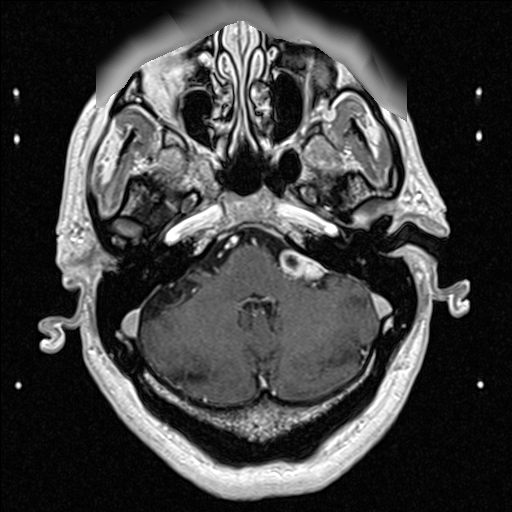
Stereotactic planning MRI (1.5 T), axial, 68-year-old female patient. Standard radiological display.
Contrast-enhanced T1-weighted image, slice 37/120 from the bottom; slice spacing 1.5 mm.
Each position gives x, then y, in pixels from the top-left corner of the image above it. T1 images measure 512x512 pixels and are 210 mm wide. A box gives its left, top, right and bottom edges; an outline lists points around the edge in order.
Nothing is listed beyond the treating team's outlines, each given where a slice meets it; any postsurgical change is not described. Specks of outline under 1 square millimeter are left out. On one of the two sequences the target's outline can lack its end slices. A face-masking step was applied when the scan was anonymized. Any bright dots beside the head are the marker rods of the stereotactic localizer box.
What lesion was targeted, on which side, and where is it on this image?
Acoustic neuroma (vestibular schwannoma) on the left, outline (x=325, y=273), (x=319, y=279), (x=308, y=280), (x=305, y=279), (x=304, y=276), (x=297, y=279), (x=293, y=277), (x=288, y=274), (x=284, y=273), (x=280, y=267), (x=281, y=255), (x=285, y=250), (x=295, y=251), (x=320, y=264). On this slice it is 20 mm along its longest axis and 10 mm across. The enhancement is patchy, and part of the lesion stays darker.
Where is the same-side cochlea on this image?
Cochlea on the left, box x1=335, y1=242, x2=347, y2=250.
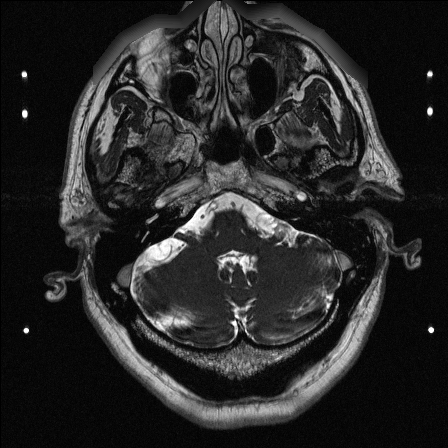
The matching thin-slice T2-weighted CISS slice (27 of 80).
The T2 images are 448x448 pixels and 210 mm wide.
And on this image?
The tumor on this image: outline (x=287, y=231), (x=283, y=235), (x=277, y=237), (x=274, y=235), (x=269, y=235), (x=259, y=232), (x=256, y=227), (x=257, y=217), (x=259, y=215), (x=262, y=213), (x=272, y=216), (x=284, y=222), (x=284, y=224), (x=286, y=226), (x=286, y=227). On this slice it is 15 mm along its longest axis and 9.3 mm across.
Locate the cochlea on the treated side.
Cochlea on the left, box x1=305, y1=206, x2=311, y2=211.
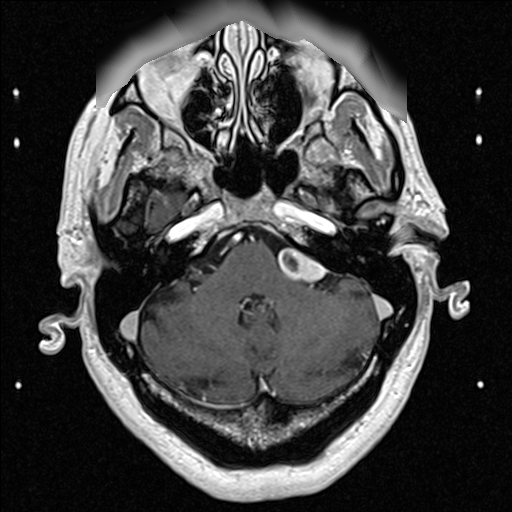
Next slice up, contrast-enhanced T1-weighted (38 of 120).
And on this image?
The tumor on this image: outline (x=327, y=273), (x=320, y=279), (x=311, y=283), (x=302, y=280), (x=292, y=280), (x=286, y=276), (x=280, y=268), (x=278, y=258), (x=279, y=253), (x=287, y=248), (x=294, y=249), (x=321, y=264), (x=325, y=268). On this slice it is 21 mm along its longest axis and 12 mm across.
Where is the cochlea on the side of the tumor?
Cochlea on the left, box x1=332, y1=240, x2=348, y2=250.
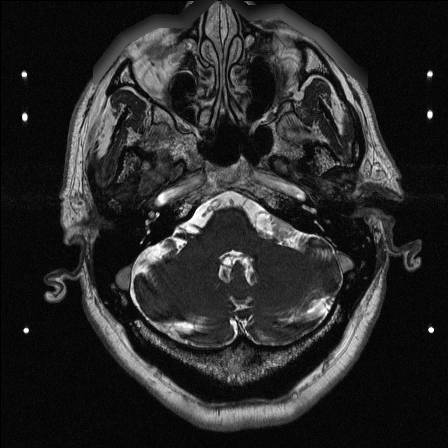
The matching thin-slice T2-weighted CISS slice (28 of 80).
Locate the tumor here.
The tumor on this image: outline (x=296, y=232), (x=290, y=238), (x=283, y=240), (x=278, y=239), (x=275, y=237), (x=267, y=238), (x=260, y=234), (x=256, y=228), (x=254, y=220), (x=255, y=216), (x=259, y=212), (x=267, y=212), (x=291, y=225), (x=294, y=229). On this slice it is 20 mm along its longest axis and 11 mm across.
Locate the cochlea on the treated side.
Cochlea on the left, box x1=301, y1=204, x2=317, y2=214.
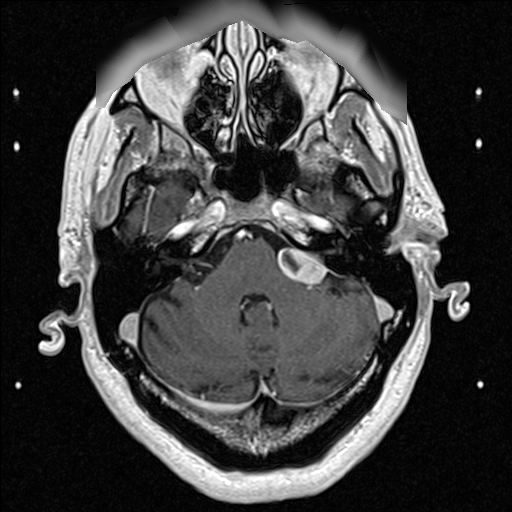
Next slice up, contrast-enhanced T1-weighted (39 of 120).
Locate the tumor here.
The tumor on this image: outline (x=327, y=272), (x=320, y=284), (x=308, y=285), (x=293, y=280), (x=283, y=274), (x=278, y=263), (x=279, y=252), (x=285, y=248), (x=295, y=249), (x=317, y=256), (x=319, y=262), (x=327, y=268). On this slice it is 22 mm along its longest axis and 13 mm across. The enhancement is patchy, and part of the lesion stays darker.
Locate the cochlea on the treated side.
Cochlea on the left, box x1=331, y1=238, x2=345, y2=246.
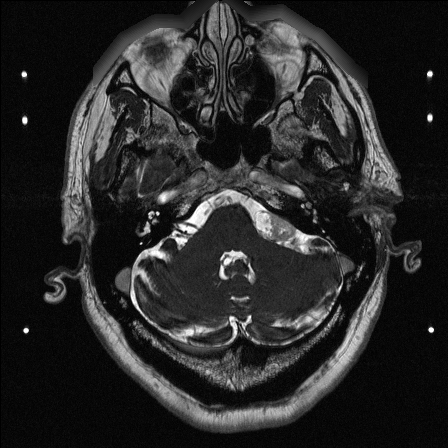
The matching thin-slice T2-weighted CISS slice (29 of 80).
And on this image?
The tumor on this image: outline (x=297, y=232), (x=290, y=240), (x=280, y=242), (x=267, y=239), (x=261, y=236), (x=255, y=227), (x=254, y=223), (x=254, y=215), (x=256, y=212), (x=261, y=211), (x=269, y=211), (x=286, y=219), (x=296, y=228). On this slice it is 21 mm along its longest axis and 12 mm across.
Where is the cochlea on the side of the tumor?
Cochlea on the left, box x1=300, y1=202, x2=312, y2=209.
These levels pass through the lower part of a left acoustic neuroma (vestibular schwannoma) that spans 18 mm from bottom to top.
At their closest over all slices, the outlines of the tumor and the cochlea are 1.6 mm apart.